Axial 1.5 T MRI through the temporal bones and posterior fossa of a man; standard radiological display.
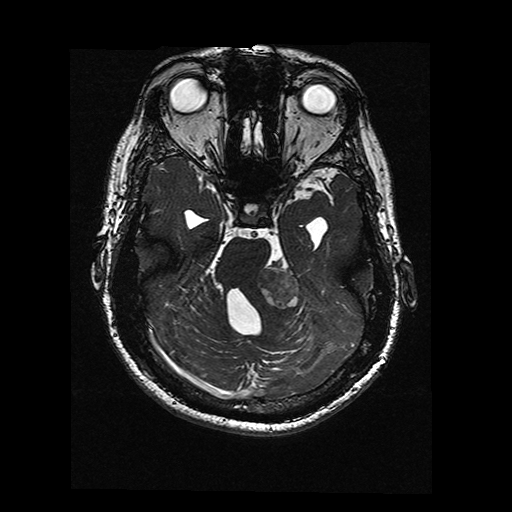
Slice 93 of 144, heavily T2-weighted 3D FIESTA (0.4 mm spacing, numbered from below).
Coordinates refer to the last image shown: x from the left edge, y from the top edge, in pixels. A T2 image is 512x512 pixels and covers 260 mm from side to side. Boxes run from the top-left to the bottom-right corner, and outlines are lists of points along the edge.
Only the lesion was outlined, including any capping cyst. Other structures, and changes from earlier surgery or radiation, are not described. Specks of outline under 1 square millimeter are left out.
On the patient's left side there is a vestibular schwannoma: outline [262,267], [256,281], [261,296], [264,297], [268,304], [277,308], [296,307], [300,296], [300,286], [297,279], [293,278], [285,270], [277,269], [275,267]. Longest in-plane diameter 27 mm, perpendicular width 19 mm. Its signal is lower than that of CSF on this sequence.
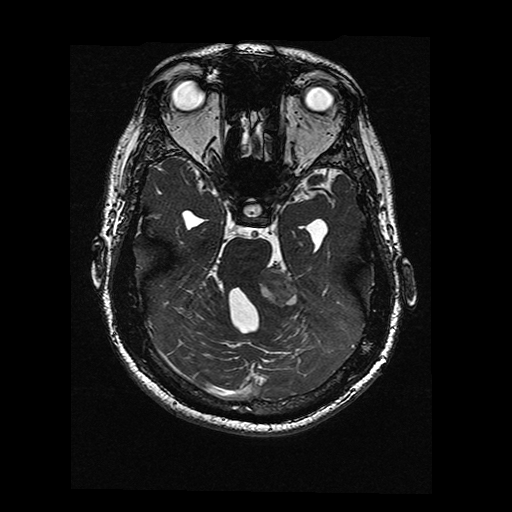
Slice 96 of 144.
Schwannoma, outline [264,268], [258,278], [261,295], [274,306], [289,307], [294,305], [298,299], [298,291], [293,280], [289,276], [284,275], [281,269], [276,269], [273,266]. Longest in-plane diameter 24 mm, perpendicular width 17 mm. Compared with the bright fluid it appears gray.
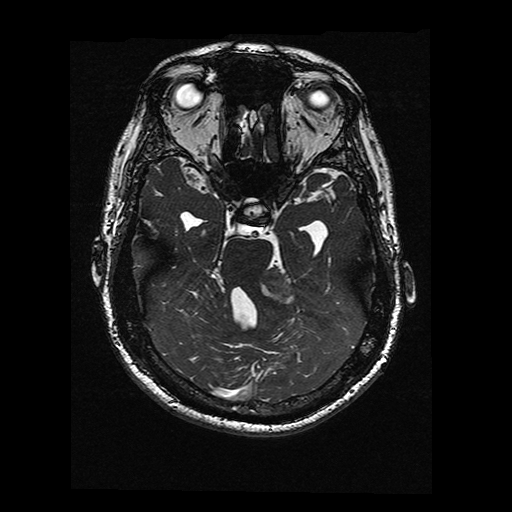
Slice 99 of 144.
Schwannoma, outline [264,271], [260,277], [260,287], [262,290], [262,294], [264,296], [270,297], [272,300], [275,300], [281,305], [289,305], [294,299], [294,287], [290,279], [283,275], [278,267], [273,267], [268,269], [267,271]. Longest in-plane diameter 21 mm, perpendicular width 16 mm.
These levels pass through the upper part of the tumor, which is 32 mm tall in all.